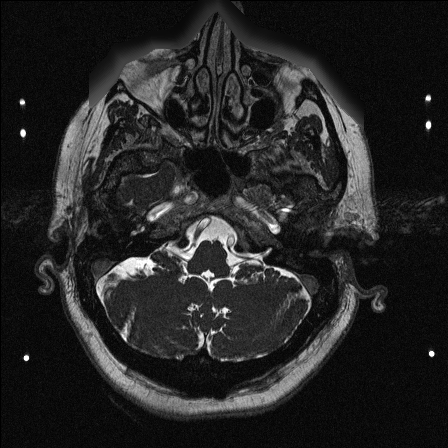
Axial MRI of the head at 1.5 T in a 65-year-old woman, acquired for Gamma Knife radiosurgery planning. The patient's right is on the left of the image.
Heavily T2-weighted 3D CISS, slice 25 of 80 (counted upward, 1 mm apart).
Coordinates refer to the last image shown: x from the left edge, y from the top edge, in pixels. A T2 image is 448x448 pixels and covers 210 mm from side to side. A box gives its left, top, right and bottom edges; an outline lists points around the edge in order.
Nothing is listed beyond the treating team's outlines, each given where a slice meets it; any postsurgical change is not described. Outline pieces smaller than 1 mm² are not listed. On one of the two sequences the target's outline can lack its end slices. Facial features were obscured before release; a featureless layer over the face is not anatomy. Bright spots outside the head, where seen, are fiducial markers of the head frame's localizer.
The right cochlea: box (x1=137 y1=224 x2=145 y2=233).
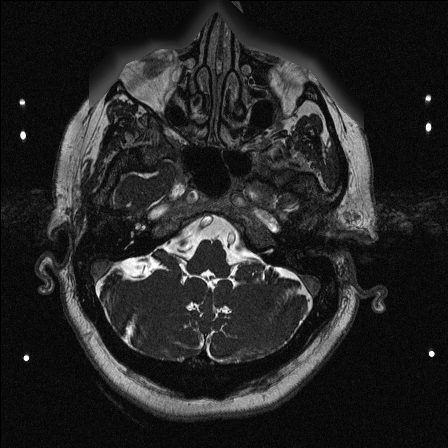
Next slice up, heavily T2-weighted 3D CISS (26 of 80).
The right cochlea: box (x1=135 y1=222 x2=147 y2=231).
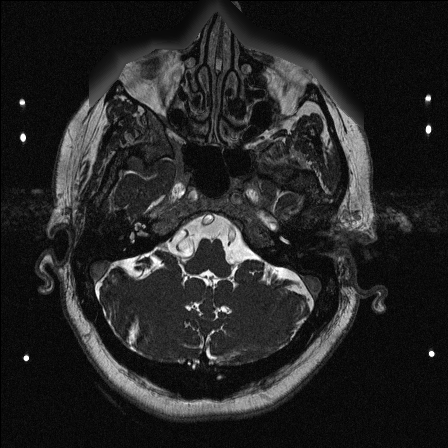
Next slice up, heavily T2-weighted 3D CISS (27 of 80).
On the patient's right side there is a vestibular schwannoma: box (x1=157 y1=242 x2=165 y2=247). On this slice it is 3.8 mm along its longest axis and 2.2 mm across.
The right cochlea: box (x1=134 y1=221 x2=147 y2=231).
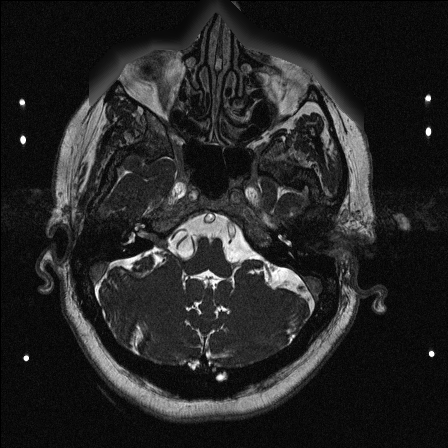
Next slice up, heavily T2-weighted 3D CISS (28 of 80).
The tumor on this image: outline (168,247), (165,249), (156,247), (154,242), (145,237), (144,235), (147,233), (151,233), (155,235), (160,238), (166,240), (168,242). On this slice it is 12 mm along its longest axis and 5 mm across. Compared with the bright fluid it appears gray.
The right cochlea: box (x1=134 y1=222 x2=146 y2=231).
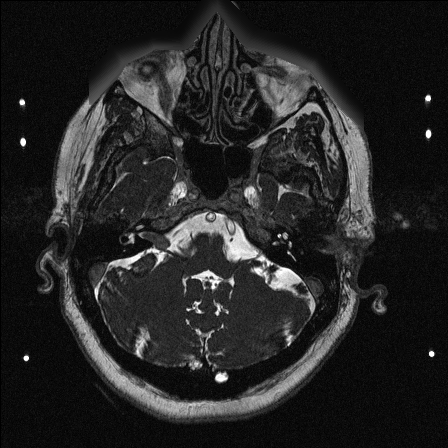
Next slice up, heavily T2-weighted 3D CISS (29 of 80).
The tumor on this image: outline (170,246), (163,251), (159,250), (155,246), (152,242), (142,236), (142,232), (147,231), (163,235), (169,239). On this slice it is 15 mm along its longest axis and 7.2 mm across. Its signal is lower than that of CSF on this sequence.
The right cochlea: box (x1=135 y1=224 x2=145 y2=231).
These levels pass through the lower part of the tumor, which is 8 mm tall in all.
At their closest over all slices, the outlines of the tumor and the cochlea are 1.5 mm apart.